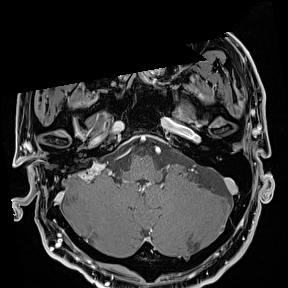
Axial MRI of the internal auditory canals at 3 T in a man, from routine clinical care. The patient's right is on the left of the image.
Slice 24 of 44, post-gadolinium T1-weighted (1 mm spacing, numbered from below).
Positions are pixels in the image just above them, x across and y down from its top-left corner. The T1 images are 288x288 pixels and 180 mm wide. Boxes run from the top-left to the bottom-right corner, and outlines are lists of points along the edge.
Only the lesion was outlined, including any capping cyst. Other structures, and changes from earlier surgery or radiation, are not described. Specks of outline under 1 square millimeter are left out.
Right acoustic neuroma (vestibular schwannoma): outline (x=106, y=164), (x=99, y=164), (x=97, y=161), (x=93, y=161), (x=93, y=165), (x=90, y=168), (x=83, y=172), (x=78, y=173), (x=78, y=176), (x=85, y=180), (x=87, y=184), (x=90, y=184), (x=92, y=179), (x=96, y=175), (x=99, y=175), (x=101, y=171), (x=106, y=167). It measures 19 x 12 mm on this slice (longest diameter and the width at right angles to it). The lesion enhances.
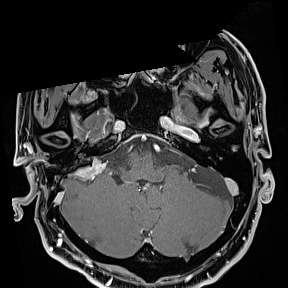
1 mm higher: slice 25/44.
Tumor: outline (x=107, y=162), (x=103, y=162), (x=98, y=157), (x=93, y=157), (x=92, y=164), (x=90, y=166), (x=80, y=167), (x=80, y=168), (x=76, y=169), (x=74, y=172), (x=74, y=177), (x=78, y=178), (x=82, y=181), (x=89, y=182), (x=89, y=181), (x=93, y=180), (x=96, y=176), (x=103, y=173), (x=103, y=171), (x=107, y=167). It measures 23 x 13 mm on this slice (longest diameter and the width at right angles to it). It enhances and is brighter than brain.
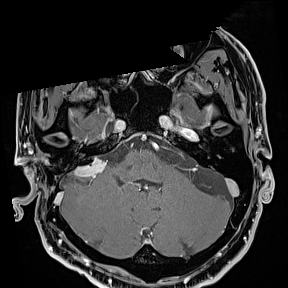
1 mm higher: slice 26/44.
Tumor: outline (x=107, y=163), (x=103, y=160), (x=100, y=160), (x=98, y=157), (x=95, y=157), (x=91, y=165), (x=79, y=166), (x=75, y=169), (x=74, y=173), (x=80, y=177), (x=92, y=176), (x=93, y=178), (x=95, y=178), (x=97, y=173), (x=101, y=173), (x=104, y=171), (x=104, y=168), (x=106, y=167). It measures 22 x 12 mm on this slice (longest diameter and the width at right angles to it). The lesion enhances fairly homogeneously.
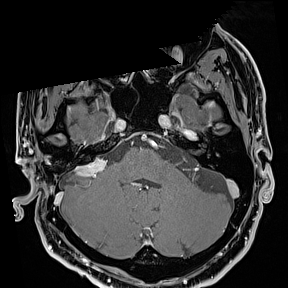
1 mm higher: slice 27/44.
Tumor: outline (x=107, y=161), (x=103, y=159), (x=100, y=160), (x=98, y=157), (x=96, y=157), (x=95, y=161), (x=93, y=163), (x=90, y=163), (x=89, y=165), (x=76, y=166), (x=75, y=175), (x=79, y=177), (x=91, y=177), (x=95, y=173), (x=103, y=171), (x=107, y=164). It measures 22 x 10 mm on this slice (longest diameter and the width at right angles to it). The lesion enhances fairly homogeneously.
The tumor is at its widest on slice 25: 23 x 13 mm. Over all slices it is 12 mm tall, with a volume of 1.1 cm³.